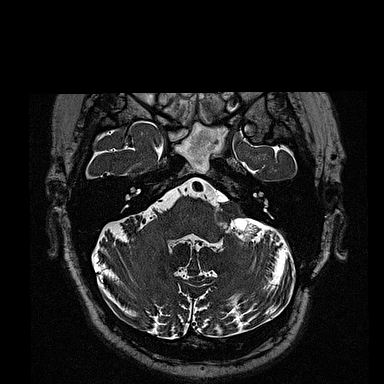
Routine MRI of the internal auditory meatuses and cerebellopontine angles, axial plane, 3 T, man. The patient's left is on the viewer's right.
Slice 25 of 60, T2-weighted 3D SPACE (0.5 mm spacing, numbered from below).
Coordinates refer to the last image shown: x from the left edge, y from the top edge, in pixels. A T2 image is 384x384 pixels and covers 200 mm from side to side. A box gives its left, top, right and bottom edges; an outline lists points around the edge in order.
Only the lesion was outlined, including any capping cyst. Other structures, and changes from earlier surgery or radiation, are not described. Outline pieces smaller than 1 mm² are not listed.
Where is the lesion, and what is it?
There is a left-sided vestibular schwannoma, box (x1=217 y1=201 x2=245 y2=223). It measures 15 x 11 mm on this slice (longest diameter and the width at right angles to it). Its signal is lower than that of CSF on this sequence.
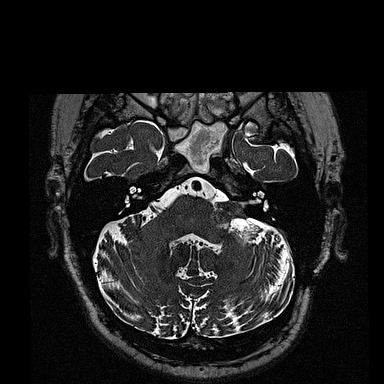
Slice 27 of 60.
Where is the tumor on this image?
The tumor on this image: box (x1=211 y1=201 x2=246 y2=226). It measures 19 x 12 mm on this slice (longest diameter and the width at right angles to it). Compared with the bright fluid it appears gray.
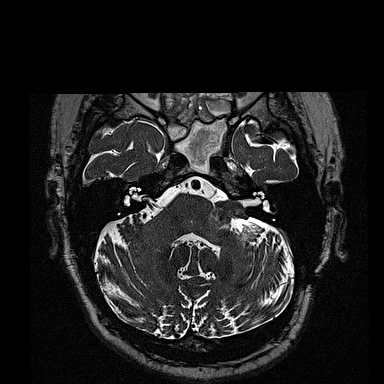
Slice 29 of 60.
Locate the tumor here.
The tumor on this image: box (x1=209 y1=200 x2=246 y2=229). It measures 21 x 15 mm on this slice (longest diameter and the width at right angles to it). Compared with the bright fluid it appears gray.
These levels pass through the middle part of a left vestibular schwannoma that spans 21 mm from bottom to top.